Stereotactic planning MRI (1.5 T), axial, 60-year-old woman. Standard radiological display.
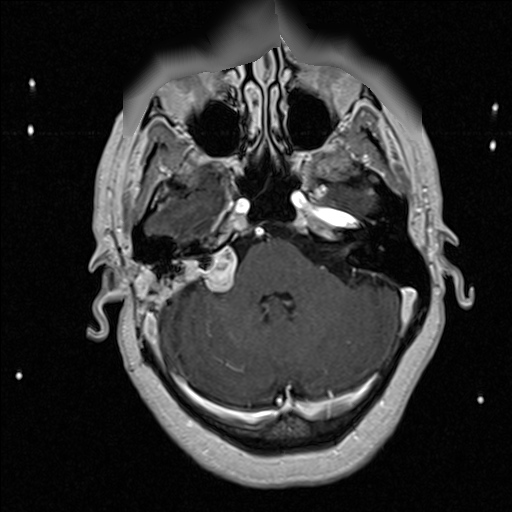
Contrast-enhanced T1-weighted 3D gradient-echo image, slice 33/120 from the bottom; slice spacing 1.5 mm.
FINDINGS:
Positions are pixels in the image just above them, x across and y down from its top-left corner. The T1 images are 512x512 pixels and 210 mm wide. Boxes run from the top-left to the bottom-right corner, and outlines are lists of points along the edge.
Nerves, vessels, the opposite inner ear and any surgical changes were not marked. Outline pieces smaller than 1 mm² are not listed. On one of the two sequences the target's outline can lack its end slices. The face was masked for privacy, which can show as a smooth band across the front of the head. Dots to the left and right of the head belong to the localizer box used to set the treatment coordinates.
Vestibular schwannoma on the right, box [205, 245, 237, 292]. Longest in-plane diameter 20 mm, perpendicular width 12 mm. It enhances and is brighter than brain.
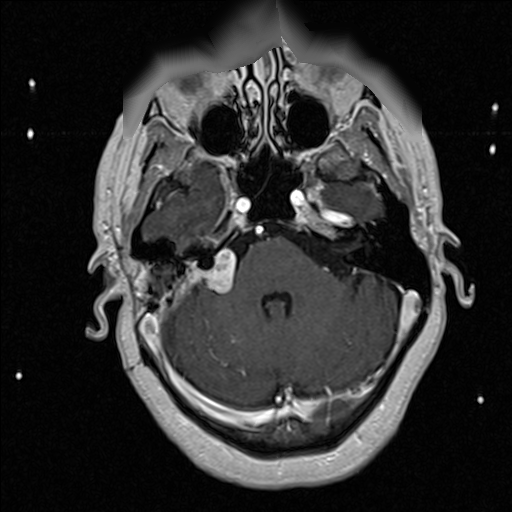
Next slice up, contrast-enhanced T1-weighted 3D gradient-echo (34 of 120).
Tumor: box [205, 248, 236, 293]. Longest in-plane diameter 18 mm, perpendicular width 13 mm.
Impression:
Right vestibular schwannoma, 20 x 12 mm at its widest on T1, 20 mm craniocaudally; volume 1.9 cm³.